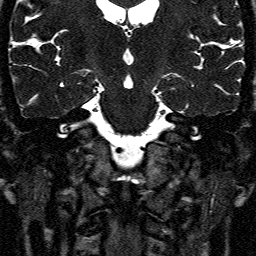
Routine clinical MRI of the inner ear region (coronal, 1 T), woman; right side of the patient on the left. The plane is angled, so extents across slices are measured along the stack.
T2-weighted, slice 10 of 30 (counted from the front, 0.8 mm apart).
FINDINGS:
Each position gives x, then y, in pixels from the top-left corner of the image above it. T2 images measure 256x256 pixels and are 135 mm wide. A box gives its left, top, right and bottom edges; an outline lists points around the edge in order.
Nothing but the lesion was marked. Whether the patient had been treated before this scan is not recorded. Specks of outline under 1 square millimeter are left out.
Vestibular schwannoma on the left, outline [175, 130], [180, 130], [180, 132], [183, 132], [183, 136], [193, 135], [194, 134], [194, 131], [190, 131], [190, 128], [183, 128], [183, 126], [181, 126], [181, 125], [177, 126]. On this slice it is 10 mm along its longest axis and 5.3 mm across.
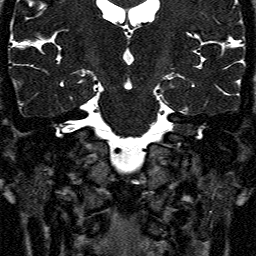
Slice 12 of 30, 1.5 mm further back.
The tumor on this image: outline [173, 128], [175, 130], [175, 132], [180, 133], [180, 135], [183, 135], [183, 136], [190, 137], [192, 135], [195, 135], [193, 125], [175, 124], [175, 126]. On this slice it is 12 mm along its longest axis and 7 mm across. It is darker than the cerebrospinal fluid.
Summary:
These levels pass through the front part of the tumor, which measures 8.2 mm from front to back in all.